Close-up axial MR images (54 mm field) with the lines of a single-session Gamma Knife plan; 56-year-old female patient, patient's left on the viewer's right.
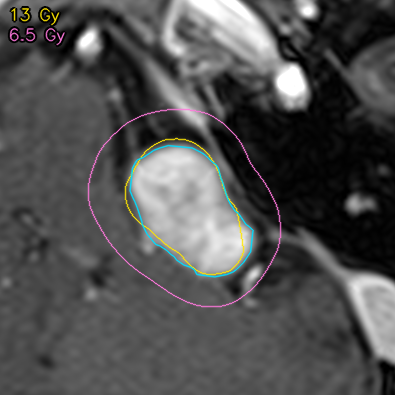
Lower level, post-gadolinium T1-weighted.
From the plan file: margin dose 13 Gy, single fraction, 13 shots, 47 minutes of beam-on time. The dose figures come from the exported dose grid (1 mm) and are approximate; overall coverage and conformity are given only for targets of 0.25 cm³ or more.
A left vestibular schwannoma is outlined in cyan. The prescription dose of 13 Gy is drawn in yellow and the 6.5 Gy isodose in pink. The prescription line covers about 93% of the target on this slice.
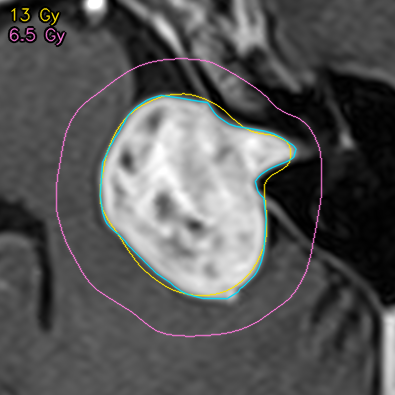
Level of the largest cross-section, post-gadolinium T1-weighted.
The prescription line covers about 98% of the target on this slice.
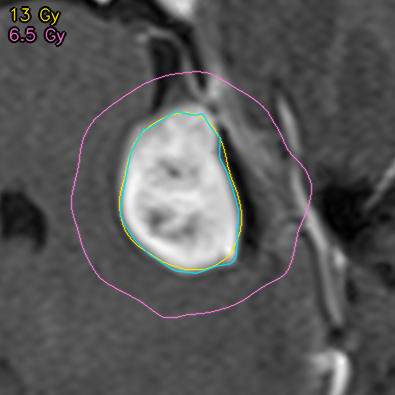
Post-gadolinium T1-weighted, upper part of the target.
The prescription line covers about 98% of the target on this slice.
The 13 Gy line is the 51% isodose (maximum about 26 Gy). It encloses 7.0 cm³ and covers about 96% of the 6.8 cm³ target, with selectivity near 0.94, a Paddick index near 0.90 and a gradient index near 2.6.